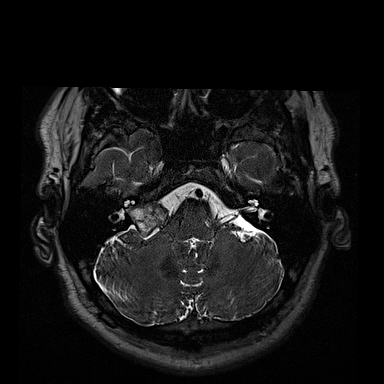
Routine MRI of the internal auditory meatuses and cerebellopontine angles, axial plane, 3 T, male patient. The patient's left is on the viewer's right.
Heavily T2-weighted image, slice 23/60 from the bottom; slice spacing 0.5 mm.
FINDINGS:
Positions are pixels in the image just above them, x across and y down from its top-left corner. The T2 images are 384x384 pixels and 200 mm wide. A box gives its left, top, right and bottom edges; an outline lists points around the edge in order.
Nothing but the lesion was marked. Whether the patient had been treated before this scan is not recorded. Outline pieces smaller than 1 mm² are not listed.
Right vestibular schwannoma (acoustic neuroma): box left=130, top=203, right=169, bottom=237. Longest in-plane diameter 21 mm, perpendicular width 19 mm. Compared with the bright fluid it appears gray.
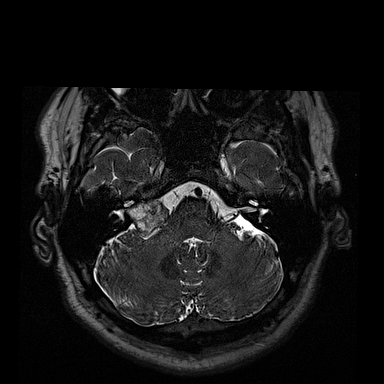
1 mm higher: slice 25/60.
The tumor on this image: box left=127, top=201, right=170, bottom=239. Longest in-plane diameter 23 mm, perpendicular width 22 mm. Its signal is lower than that of CSF on this sequence.
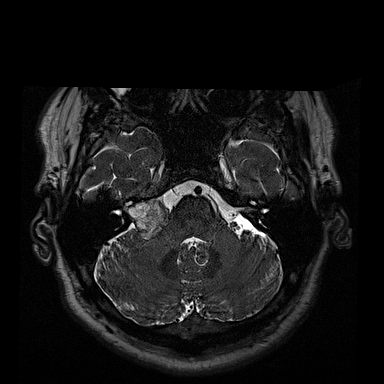
1 mm higher: slice 27/60.
The tumor on this image: box left=128, top=200, right=171, bottom=239. Longest in-plane diameter 23 mm, perpendicular width 21 mm.
Summary:
These levels pass through the lower part of the tumor, which is 22 mm tall in all.